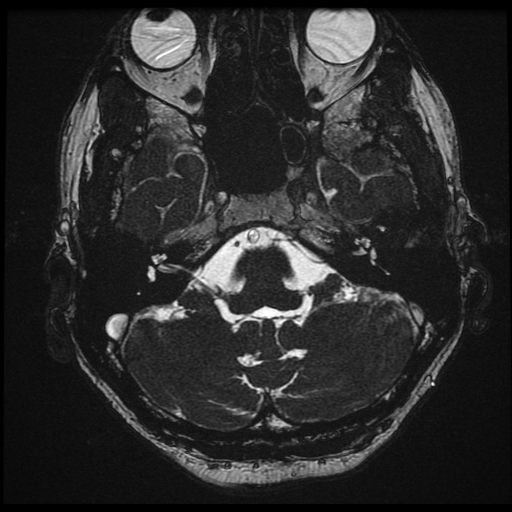
Routine clinical MRI of the inner ear region (axial, 1.5 T), male patient; right side of the patient on the left. The plane is angled, so extents across slices are measured along the stack.
Slice 32 of 68, FIESTA (0.5 mm spacing, numbered from below).
FINDINGS:
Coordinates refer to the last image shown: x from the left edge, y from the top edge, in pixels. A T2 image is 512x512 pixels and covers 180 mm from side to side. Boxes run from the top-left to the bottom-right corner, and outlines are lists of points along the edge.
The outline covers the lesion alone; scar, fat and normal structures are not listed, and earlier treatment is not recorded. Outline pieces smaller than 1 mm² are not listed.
Acoustic neuroma (vestibular schwannoma) on the left, box (x1=335 y1=252 x2=353 y2=263). Longest in-plane diameter 6.9 mm, perpendicular width 3.8 mm. This slice clips the lower edge of the tumor.
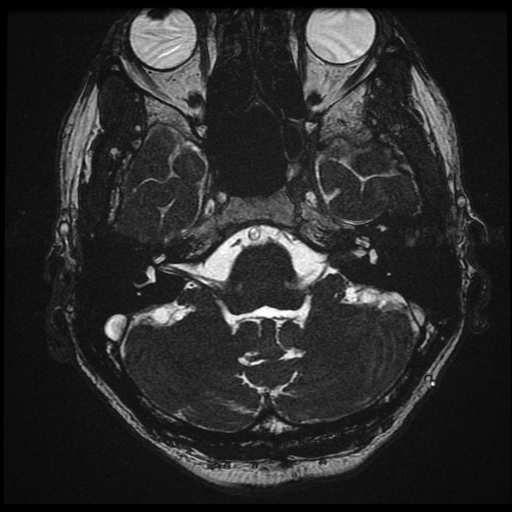
Slice 34 of 68.
Schwannoma, outline (357,255), (354,252), (351,252), (351,251), (334,252), (329,256), (330,266), (331,266), (331,268), (338,268), (341,266), (347,266), (350,263), (357,260). Longest in-plane diameter 10 mm, perpendicular width 6.2 mm. Its signal is lower than that of CSF on this sequence.
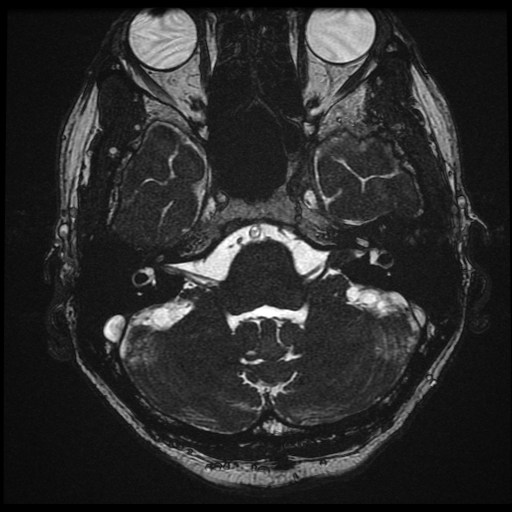
Slice 36 of 68.
Schwannoma, outline (354,251), (352,249), (337,249), (335,251), (332,251), (332,253), (329,255), (329,259), (328,259), (329,269), (330,270), (335,270), (346,263), (350,263), (352,260), (355,259). Longest in-plane diameter 11 mm, perpendicular width 7.1 mm. It is darker than the cerebrospinal fluid.
IMPRESSION:
These levels pass through the lower part of a left acoustic neuroma (vestibular schwannoma) that spans 6 mm from bottom to top.